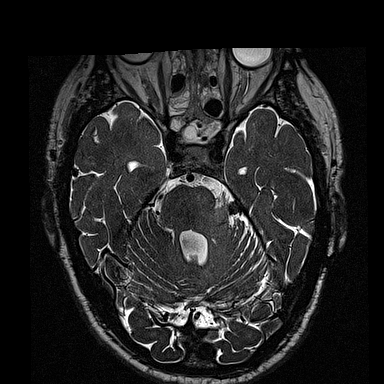
Routine clinical MRI of the inner ear region (axial, 3 T), man; right side of the patient on the left.
Heavily T2-weighted, slice 50 of 60 (counted upward, 0.5 mm apart).
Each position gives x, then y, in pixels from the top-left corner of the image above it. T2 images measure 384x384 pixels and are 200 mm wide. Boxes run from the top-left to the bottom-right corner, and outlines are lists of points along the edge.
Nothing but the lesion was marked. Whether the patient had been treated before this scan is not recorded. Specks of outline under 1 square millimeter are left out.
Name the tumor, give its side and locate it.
Left vestibular schwannoma: outline [237, 207], [234, 204], [232, 204], [228, 207], [228, 211], [224, 211], [224, 210], [220, 210], [220, 209], [214, 209], [210, 214], [210, 223], [211, 223], [211, 225], [221, 226], [221, 225], [225, 224], [227, 222], [227, 214], [236, 214]. Longest in-plane diameter 16 mm, perpendicular width 9.6 mm. Compared with the bright fluid it appears gray.
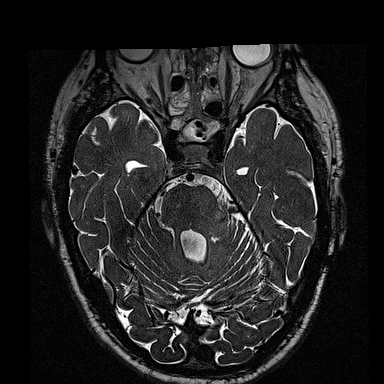
1 mm higher: slice 52/60.
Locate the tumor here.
Schwannoma, 2 parts, box left=214, top=211, right=224, bottom=222; box left=228, top=208, right=235, bottom=213. Its signal is lower than that of CSF on this sequence.
These levels pass through the upper part of the tumor, which is 21 mm tall in all.